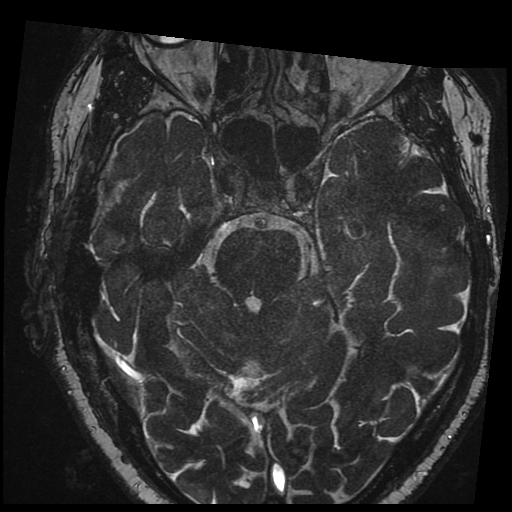
Routine clinical MRI of the inner ear region (axial, 1.5 T), man; right side of the patient on the left.
Slice 59 of 64, heavily T2-weighted 3D FIESTA (0.5 mm spacing, numbered from below).
FINDINGS:
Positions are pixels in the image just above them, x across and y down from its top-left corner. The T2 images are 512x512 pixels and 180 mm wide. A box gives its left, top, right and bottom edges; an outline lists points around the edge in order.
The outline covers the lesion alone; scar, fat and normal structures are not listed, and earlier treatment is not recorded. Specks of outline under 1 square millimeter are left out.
On the patient's left side there is a vestibular schwannoma: box left=295, top=276, right=326, bottom=303. On this slice it is 11 mm along its longest axis and 10 mm across. Compared with the bright fluid it appears gray.
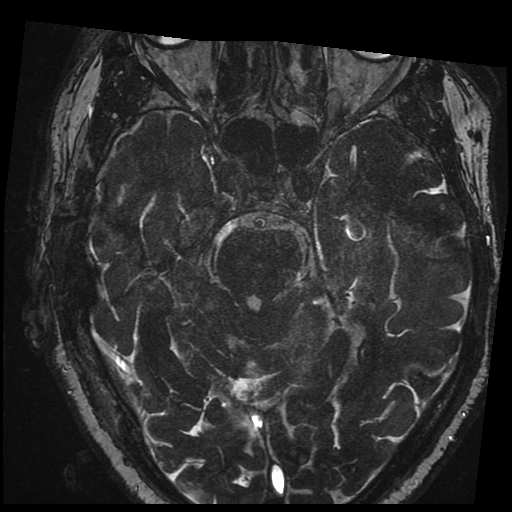
Slice 61 of 64.
The tumor on this image: box left=305, top=280, right=319, bottom=297. On this slice it is 6.7 mm along its longest axis and 6.1 mm across. Its signal is lower than that of CSF on this sequence. This is the highest slice with a tumor outline.
IMPRESSION:
These levels pass through the upper part of the tumor, which is 26 mm tall in all.